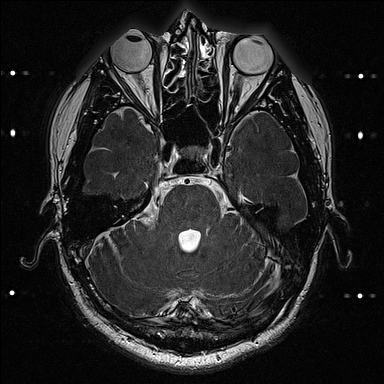
34-year-old male patient. Axial 1.5 T MRI through the skull base and posterior fossa, done to plan Gamma Knife treatment; right side of the patient on the left.
Slice 23 of 40, thin-slice T2-weighted TSE (1.5 mm spacing, numbered from below).
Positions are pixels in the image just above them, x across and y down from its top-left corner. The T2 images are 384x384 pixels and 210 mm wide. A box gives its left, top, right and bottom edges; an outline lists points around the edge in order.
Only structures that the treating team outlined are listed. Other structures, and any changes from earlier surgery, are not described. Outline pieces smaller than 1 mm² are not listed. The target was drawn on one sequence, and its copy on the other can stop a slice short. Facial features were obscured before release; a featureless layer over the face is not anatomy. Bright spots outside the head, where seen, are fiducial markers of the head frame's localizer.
There is a right-sided vestibular schwannoma, box left=142, top=213, right=154, bottom=228. On this slice it is 8.6 mm along its longest axis and 6.1 mm across.
This level passes through the upper part of a right vestibular schwannoma that spans 15 mm from bottom to top.